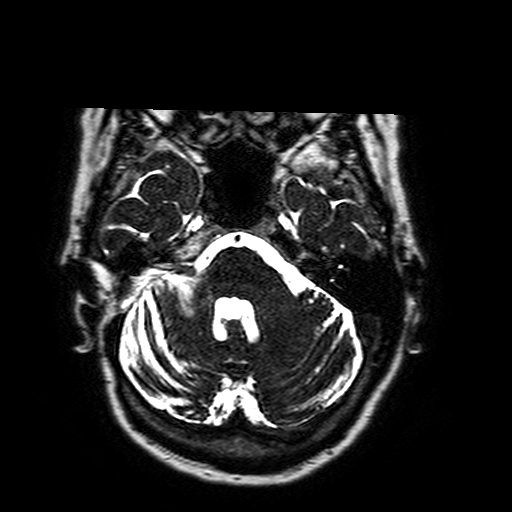
Routine clinical MRI of the inner ear region (axial, 1.5 T), female patient; right side of the patient on the left.
Heavily T2-weighted image, slice 45/72 from the bottom; slice spacing 0.6 mm.
FINDINGS:
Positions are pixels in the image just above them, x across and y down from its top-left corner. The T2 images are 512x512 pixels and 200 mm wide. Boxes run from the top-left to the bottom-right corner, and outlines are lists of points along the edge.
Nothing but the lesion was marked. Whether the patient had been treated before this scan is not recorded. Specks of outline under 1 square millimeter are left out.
Right vestibular schwannoma: outline (174, 266), (174, 270), (176, 270), (178, 272), (181, 272), (183, 275), (189, 275), (189, 276), (195, 276), (196, 275), (196, 269), (193, 266), (187, 266), (187, 265). On this slice it is 9.2 mm along its longest axis and 4.7 mm across.
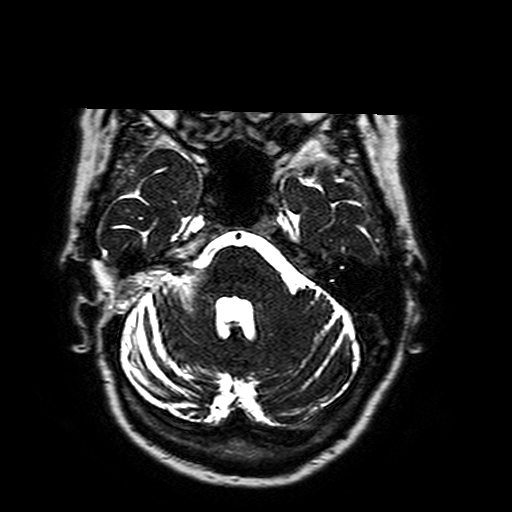
Slice 47 of 72.
The tumor on this image: outline (171, 266), (171, 272), (172, 273), (187, 274), (187, 275), (199, 274), (199, 269), (193, 269), (190, 266). On this slice it is 11 mm along its longest axis and 4.5 mm across. This is the highest slice with a tumor outline.
Summary:
The tumor is at its widest on slice 47: 11 x 4.5 mm. Over all slices it is 6 mm tall, with a volume of 0.15 cm³.